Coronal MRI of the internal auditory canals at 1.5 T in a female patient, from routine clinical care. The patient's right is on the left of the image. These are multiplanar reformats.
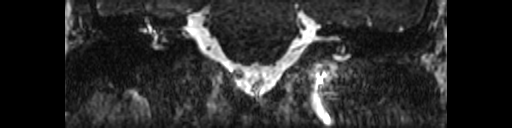
Thin-slice T2-weighted, slice 36 of 77 (counted from the front, 0.4 mm apart).
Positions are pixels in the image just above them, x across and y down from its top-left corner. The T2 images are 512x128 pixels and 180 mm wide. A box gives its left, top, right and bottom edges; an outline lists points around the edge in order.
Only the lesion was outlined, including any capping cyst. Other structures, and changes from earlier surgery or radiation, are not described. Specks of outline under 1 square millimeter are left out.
There is a right-sided vestibular schwannoma, box {"x1": 164, "y1": 27, "x2": 182, "y2": 37}. On this slice it is 6.7 mm along its longest axis and 4.5 mm across.
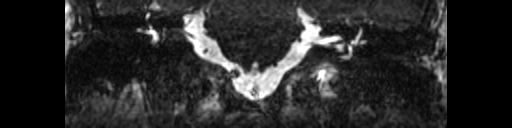
Slice 39 of 77, 1.2 mm further back.
Tumor: box {"x1": 165, "y1": 27, "x2": 185, "y2": 40}. On this slice it is 7.5 mm along its longest axis and 5.5 mm across.
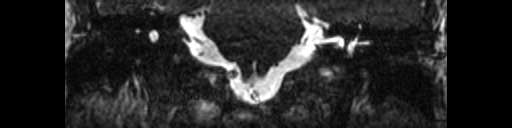
Slice 42 of 77, 1.2 mm further back.
Tumor: box {"x1": 168, "y1": 28, "x2": 185, "y2": 38}. On this slice it is 6 mm along its longest axis and 3.7 mm across.
These levels pass through most of the tumor, which measures 4 mm from front to back in all.